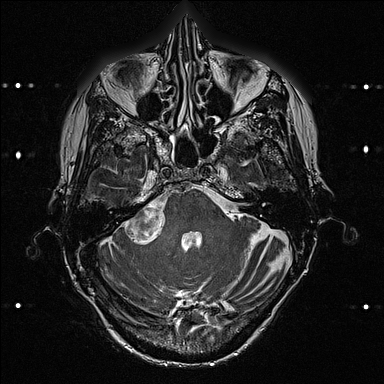
78-year-old female patient. Axial 1.5 T MRI through the skull base and posterior fossa, done to plan Gamma Knife treatment; right side of the patient on the left.
Slice 21 of 40, T2-weighted 3D turbo spin-echo (1.5 mm spacing, numbered from below).
FINDINGS:
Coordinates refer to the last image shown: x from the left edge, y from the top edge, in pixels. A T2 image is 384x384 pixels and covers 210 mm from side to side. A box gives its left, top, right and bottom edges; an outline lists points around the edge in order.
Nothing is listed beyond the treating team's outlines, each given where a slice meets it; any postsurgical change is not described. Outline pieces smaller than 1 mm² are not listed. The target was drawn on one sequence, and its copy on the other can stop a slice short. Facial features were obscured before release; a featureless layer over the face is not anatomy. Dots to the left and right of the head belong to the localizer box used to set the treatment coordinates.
Vestibular schwannoma on the right, outline [164,213], [165,223], [162,230], [152,239], [145,241], [132,239], [127,234], [125,229], [134,216], [145,206], [154,206]. Longest in-plane diameter 23 mm, perpendicular width 18 mm.
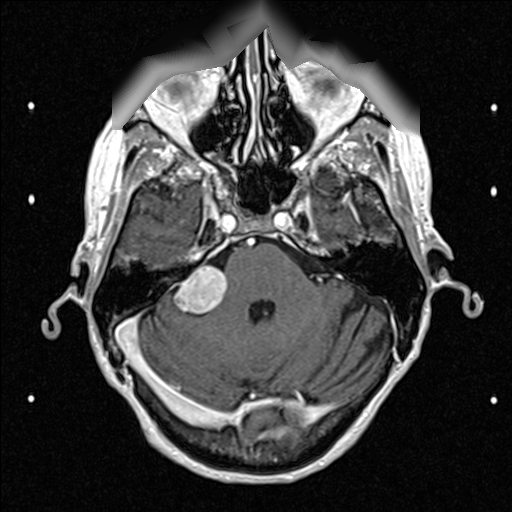
The matching post-gadolinium T1-weighted slice (37 of 120).
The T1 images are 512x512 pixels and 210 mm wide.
Schwannoma, outline [175,303], [174,297], [181,287], [200,267], [211,266], [225,275], [227,289], [223,299], [210,311], [201,314], [183,311]. Longest in-plane diameter 23 mm, perpendicular width 18 mm. Enhancement is strong and mostly uniform.
Summary:
This level passes through the middle part of a right vestibular schwannoma that spans 24 mm from bottom to top.